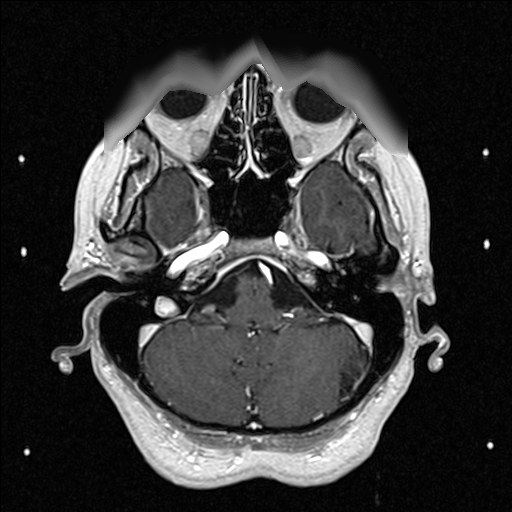
Stereotactic planning MRI (1.5 T), axial, 56-year-old female patient. Standard radiological display.
Slice 34 of 160, T1-weighted with contrast (1 mm spacing, numbered from below).
FINDINGS:
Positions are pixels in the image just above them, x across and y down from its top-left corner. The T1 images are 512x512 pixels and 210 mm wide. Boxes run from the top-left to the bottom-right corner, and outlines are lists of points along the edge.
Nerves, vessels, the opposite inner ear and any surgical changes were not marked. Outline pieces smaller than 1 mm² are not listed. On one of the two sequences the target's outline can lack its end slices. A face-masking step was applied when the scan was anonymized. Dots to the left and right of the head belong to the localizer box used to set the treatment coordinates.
Cochlea on the left, box {"left": 332, "top": 274, "right": 339, "bottom": 281}.
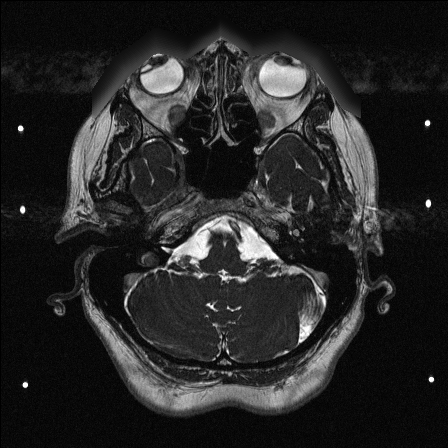
High-resolution T2-weighted (CISS) image at about the same level (slice 31 of 80).
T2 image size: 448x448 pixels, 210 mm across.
Cochlea on the left, box {"left": 293, "top": 229, "right": 299, "bottom": 236}.
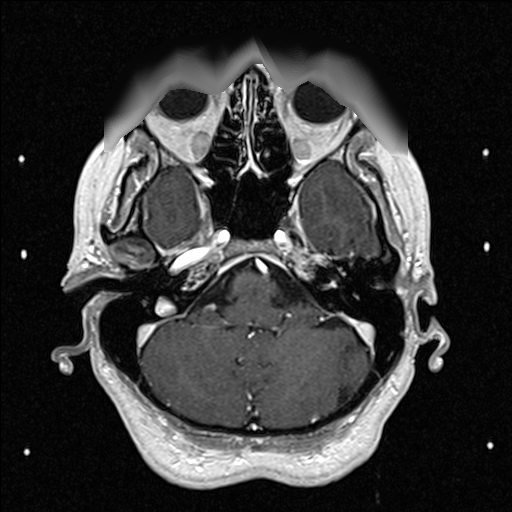
T1-weighted with contrast, one slice higher (35/160).
There is a left-sided vestibular schwannoma, box {"left": 324, "top": 280, "right": 338, "bottom": 289}. On this slice it is 5.9 mm along its longest axis and 3.9 mm across. It is bright after contrast. The tumor's outline begins on this slice and continues upward.
Cochlea on the left, box {"left": 329, "top": 275, "right": 339, "bottom": 281}.
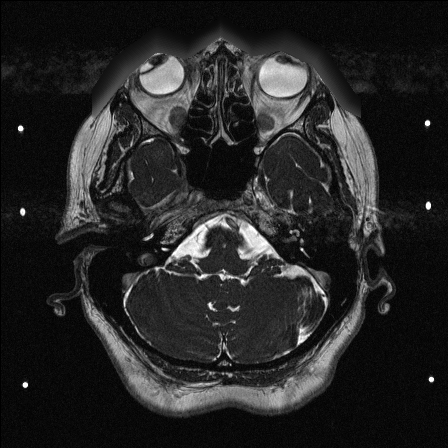
High-resolution T2-weighted (CISS) image at about the same level (slice 32 of 80).
Cochlea on the left, box {"left": 290, "top": 230, "right": 299, "bottom": 236}.
Impression:
These levels pass through the lower part of the tumor, which is 6 mm tall in all.
Over all slices, the tumor's outline comes within 1 mm of the cochlea's.